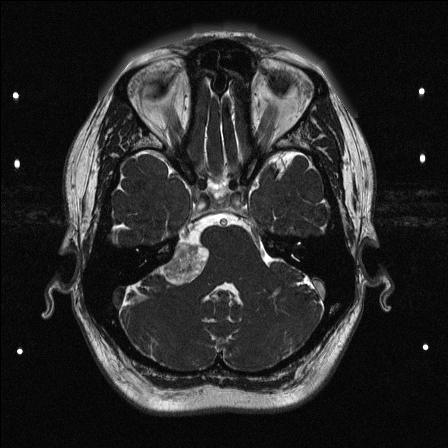
Stereotactic planning MRI (1.5 T), axial, 52-year-old female patient. Standard radiological display.
Slice 25 of 80, thin-slice T2-weighted CISS (1.5 mm spacing, numbered from below).
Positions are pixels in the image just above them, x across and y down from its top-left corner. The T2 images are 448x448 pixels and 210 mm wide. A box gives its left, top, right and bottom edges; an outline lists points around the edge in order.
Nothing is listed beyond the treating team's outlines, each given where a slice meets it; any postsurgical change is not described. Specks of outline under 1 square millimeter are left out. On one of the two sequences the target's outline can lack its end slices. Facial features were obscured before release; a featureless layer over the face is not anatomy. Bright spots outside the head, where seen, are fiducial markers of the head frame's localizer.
Right vestibular schwannoma (acoustic neuroma): outline (x=209, y=253), (x=209, y=259), (x=203, y=271), (x=188, y=283), (x=176, y=284), (x=173, y=280), (x=168, y=280), (x=164, y=274), (x=165, y=266), (x=172, y=258), (x=179, y=244), (x=201, y=246). It measures 24 x 18 mm on this slice (longest diameter and the width at right angles to it).
Brainstem: outline (x=256, y=267), (x=234, y=282), (x=211, y=276), (x=206, y=267), (x=210, y=253), (x=201, y=245), (x=200, y=235), (x=209, y=226), (x=243, y=227), (x=250, y=233), (x=257, y=247), (x=259, y=260).
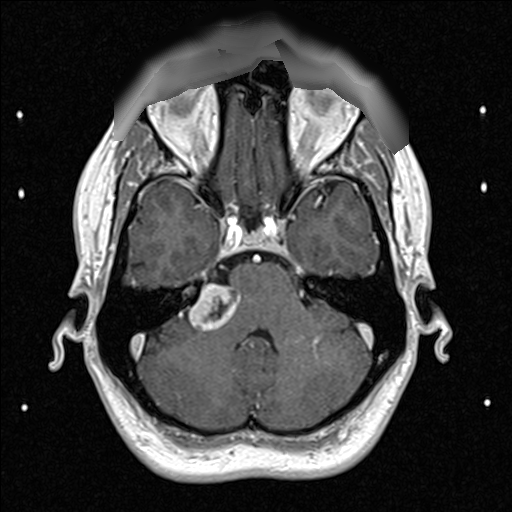
The matching contrast-enhanced T1-weighted slice (44 of 120).
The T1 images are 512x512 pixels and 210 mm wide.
Tumor: outline (x=240, y=295), (x=239, y=303), (x=233, y=316), (x=218, y=329), (x=210, y=331), (x=202, y=330), (x=199, y=326), (x=197, y=327), (x=191, y=324), (x=189, y=319), (x=190, y=311), (x=198, y=300), (x=206, y=285), (x=230, y=288), (x=235, y=289). It measures 23 x 18 mm on this slice (longest diameter and the width at right angles to it). The enhancement is patchy, and part of the lesion stays darker.
Brainstem: outline (x=294, y=311), (x=269, y=328), (x=250, y=324), (x=241, y=319), (x=236, y=311), (x=240, y=293), (x=231, y=286), (x=230, y=281), (x=233, y=270), (x=239, y=264), (x=279, y=265), (x=288, y=273), (x=296, y=291), (x=297, y=303).
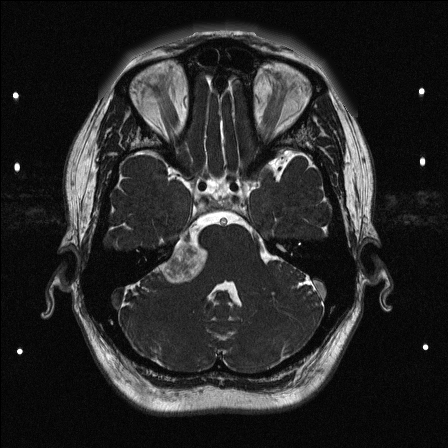
Next slice up, thin-slice T2-weighted CISS (26 of 80).
Tumor: outline (x=208, y=254), (x=201, y=271), (x=189, y=281), (x=180, y=283), (x=171, y=282), (x=165, y=276), (x=166, y=267), (x=177, y=250), (x=181, y=246), (x=200, y=248). It measures 22 x 16 mm on this slice (longest diameter and the width at right angles to it). It is darker than the cerebrospinal fluid.
Brainstem: outline (x=258, y=258), (x=249, y=270), (x=237, y=280), (x=222, y=280), (x=205, y=270), (x=208, y=254), (x=199, y=245), (x=198, y=236), (x=203, y=229), (x=212, y=224), (x=244, y=226), (x=259, y=249).
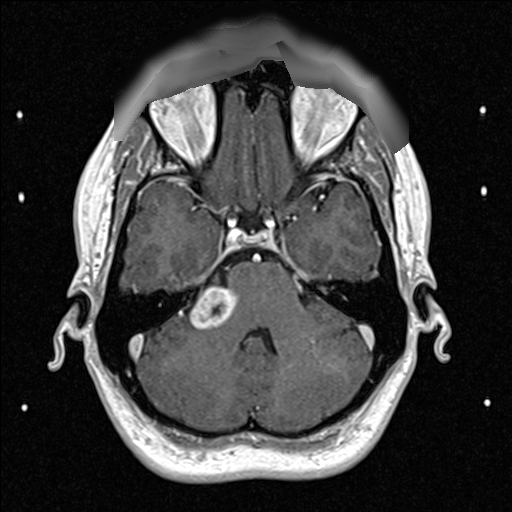
The matching contrast-enhanced T1-weighted slice (45 of 120).
Tumor: outline (x=192, y=324), (x=192, y=311), (x=202, y=295), (x=212, y=286), (x=230, y=290), (x=238, y=296), (x=236, y=305), (x=229, y=318), (x=218, y=327), (x=207, y=329), (x=196, y=328). It measures 22 x 16 mm on this slice (longest diameter and the width at right angles to it).
Brainstem: outline (x=270, y=327), (x=255, y=326), (x=235, y=314), (x=239, y=297), (x=229, y=285), (x=227, y=278), (x=233, y=268), (x=240, y=263), (x=280, y=263), (x=298, y=290), (x=290, y=309).
These levels pass through the upper part of a right vestibular schwannoma (acoustic neuroma) that spans 20 mm from bottom to top.